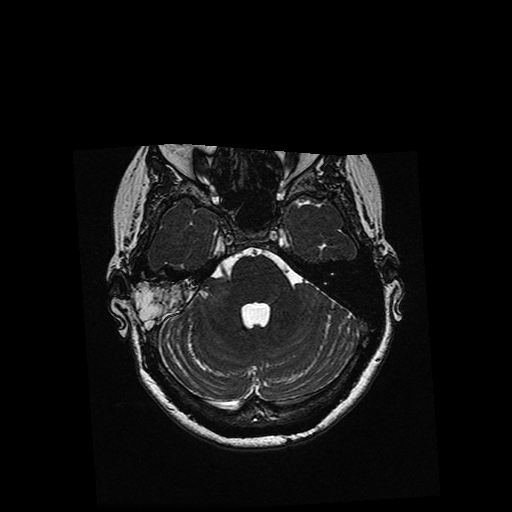
Axial 1.5 T MRI through the temporal bones and posterior fossa of a woman; standard radiological display.
Slice 86 of 164, heavily T2-weighted 3D FIESTA (0.4 mm spacing, numbered from below).
Findings:
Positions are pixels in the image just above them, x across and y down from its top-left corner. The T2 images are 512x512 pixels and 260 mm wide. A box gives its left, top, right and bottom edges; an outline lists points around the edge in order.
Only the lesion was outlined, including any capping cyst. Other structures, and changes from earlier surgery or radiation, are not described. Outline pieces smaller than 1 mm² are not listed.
On the patient's right side there is a vestibular schwannoma: box left=204, top=277, right=232, bottom=293. It measures 14 x 8.7 mm on this slice (longest diameter and the width at right angles to it). Compared with the bright fluid it appears gray.
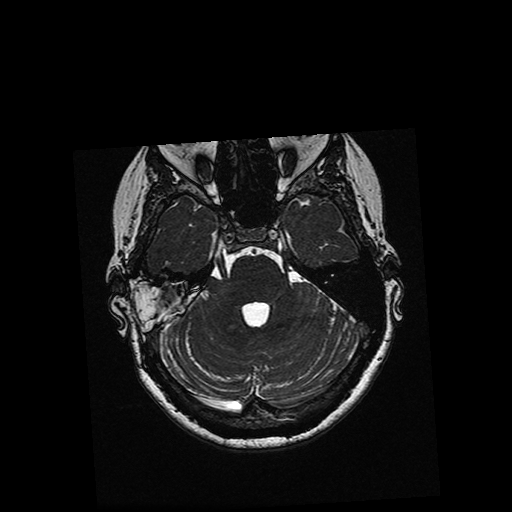
1.2 mm higher: slice 89/164.
Tumor: box left=206, top=277, right=224, bottom=293. It measures 9.4 x 8.7 mm on this slice (longest diameter and the width at right angles to it). It is darker than the cerebrospinal fluid.
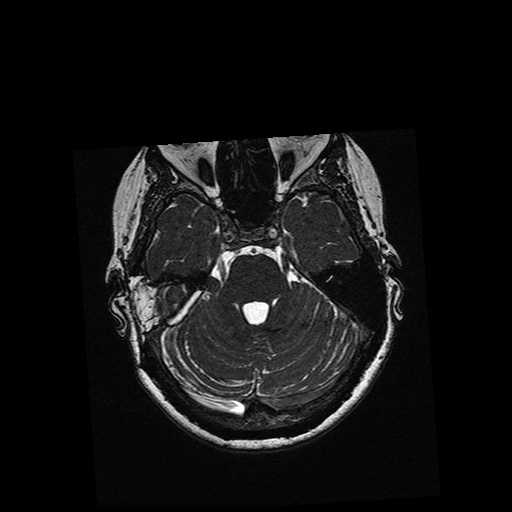
1.2 mm higher: slice 92/164.
Tumor: box left=206, top=276, right=221, bottom=293. It measures 9.5 x 8.2 mm on this slice (longest diameter and the width at right angles to it).
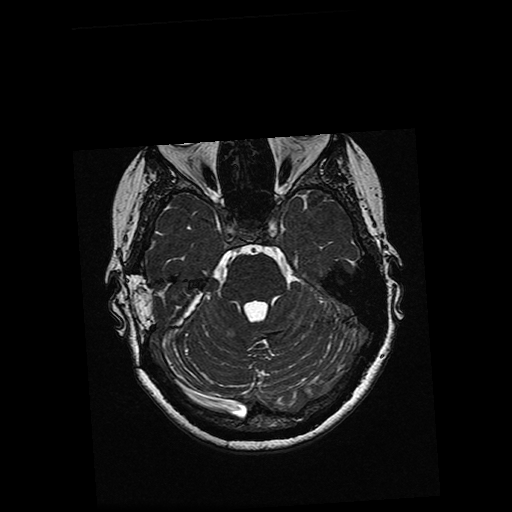
1.2 mm higher: slice 95/164.
Tumor: box left=204, top=278, right=219, bottom=291. It measures 8.5 x 7.2 mm on this slice (longest diameter and the width at right angles to it).
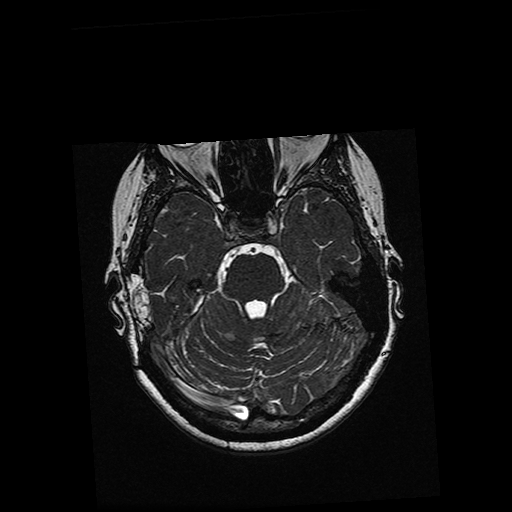
1.2 mm higher: slice 98/164.
Tumor: box left=209, top=280, right=218, bottom=291. It measures 6.8 x 4.6 mm on this slice (longest diameter and the width at right angles to it).
Summary:
These levels pass through the upper part of a right vestibular schwannoma that spans 15 mm from bottom to top.